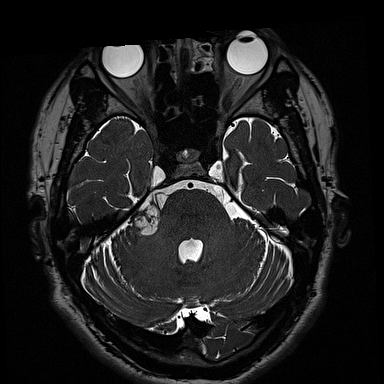
Axial 3 T MRI through the temporal bones and posterior fossa of a man; standard radiological display.
Slice 46 of 60, high-resolution T2-weighted (SPACE) (0.5 mm spacing, numbered from below).
Findings:
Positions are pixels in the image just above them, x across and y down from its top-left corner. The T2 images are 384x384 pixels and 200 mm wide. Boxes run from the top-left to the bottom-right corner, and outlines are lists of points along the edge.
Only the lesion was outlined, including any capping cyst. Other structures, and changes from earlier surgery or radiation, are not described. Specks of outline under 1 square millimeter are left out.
On the patient's right side there is a vestibular schwannoma: box {"x1": 134, "y1": 205, "x2": 161, "y2": 236}. Longest in-plane diameter 18 mm, perpendicular width 14 mm. Its signal is lower than that of CSF on this sequence.
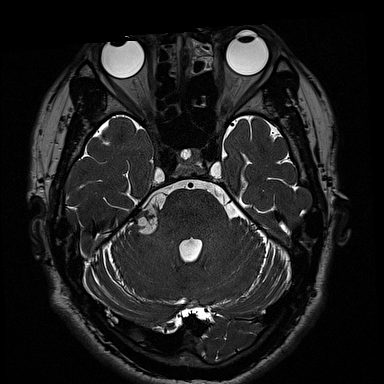
Slice 48 of 60.
Schwannoma, box {"x1": 137, "y1": 207, "x2": 158, "y2": 234}. Longest in-plane diameter 16 mm, perpendicular width 12 mm. Its signal is lower than that of CSF on this sequence.
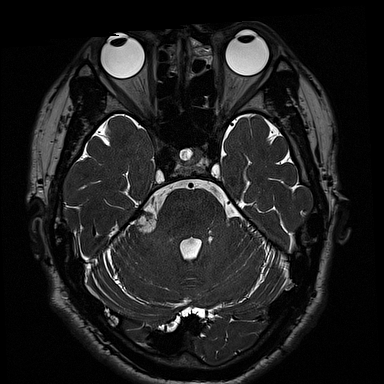
Slice 50 of 60.
Schwannoma, box {"x1": 137, "y1": 214, "x2": 156, "y2": 233}. Longest in-plane diameter 11 mm, perpendicular width 11 mm. Compared with the bright fluid it appears gray.
Summary:
These levels pass through the upper part of a right vestibular schwannoma that spans 20 mm from bottom to top.